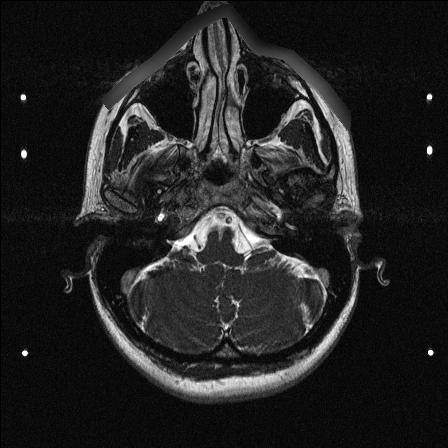
29-year-old female patient. Axial 1.5 T MRI through the skull base and posterior fossa, done to plan Gamma Knife treatment; right side of the patient on the left.
Thin-slice T2-weighted CISS image, slice 27/80 from the bottom; slice spacing 1.5 mm.
Findings:
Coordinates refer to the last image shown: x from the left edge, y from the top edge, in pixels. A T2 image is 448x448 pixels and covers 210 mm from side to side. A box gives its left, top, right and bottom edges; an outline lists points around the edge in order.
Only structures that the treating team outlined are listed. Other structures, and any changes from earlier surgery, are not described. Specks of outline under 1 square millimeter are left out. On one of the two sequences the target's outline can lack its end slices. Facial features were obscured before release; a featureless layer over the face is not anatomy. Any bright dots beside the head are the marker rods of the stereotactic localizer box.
Cochlea on the left, box [286, 223, 292, 228].
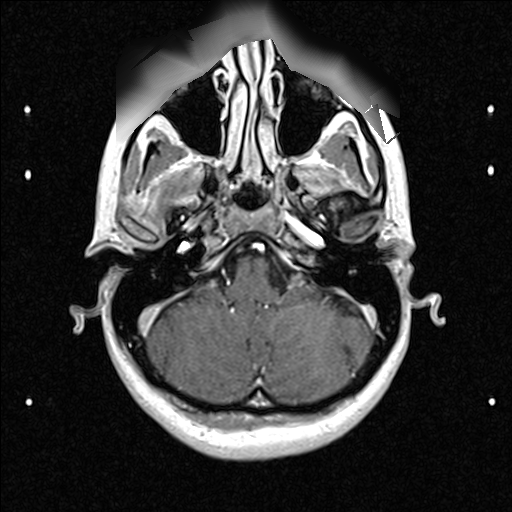
Nearly the same level, post-gadolinium T1-weighted, slice 28/120.
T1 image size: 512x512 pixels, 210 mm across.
Left vestibular schwannoma: 2 parts, box [293, 274, 301, 281]; box [298, 281, 304, 287]. The lesion enhances. This is the lowest slice with a tumor outline.
Cochlea on the left, box [327, 253, 334, 259].
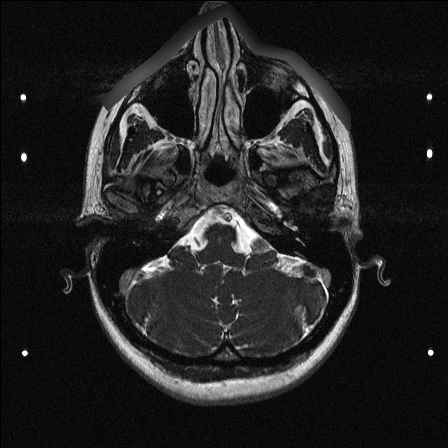
Slice 28 of 80, thin-slice T2-weighted CISS.
The tumor on this image: box [251, 238, 269, 254]. Longest in-plane diameter 8.4 mm, perpendicular width 7.7 mm. It is darker than the cerebrospinal fluid.
Cochlea on the left, box [283, 221, 292, 228].
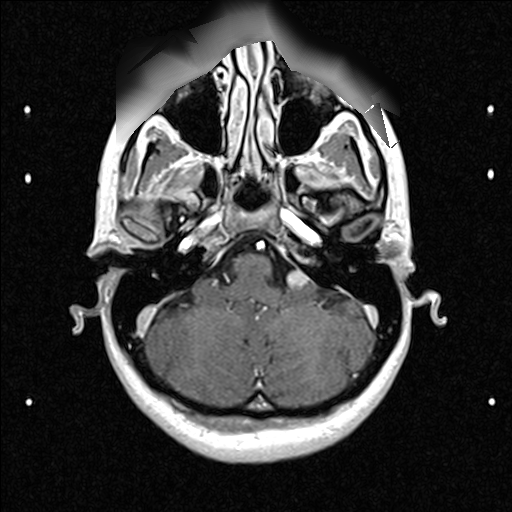
Nearly the same level, post-gadolinium T1-weighted, slice 29/120.
The tumor on this image: box [287, 270, 308, 289]. Longest in-plane diameter 8.5 mm, perpendicular width 7.8 mm. It enhances strongly and fairly evenly.
Cochlea on the left, 2 parts, box [327, 252, 334, 259]; box [324, 251, 328, 258].
Impression:
These levels pass through the lower part of the tumor, which is 20 mm tall in all.
At their closest over all slices, the outlines of the tumor and the cochlea are 6.2 mm apart.